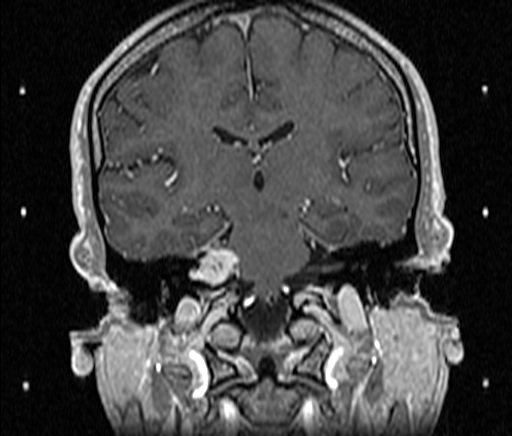
Stereotactic planning MRI (1.5 T), 54-year-old male patient, reformatted in the coronal plane from axial slices. Superior is up; the patient's left is on the viewer's right.
Contrast-enhanced T1-weighted, coronal plane 1 of 3, front to back.
FINDINGS:
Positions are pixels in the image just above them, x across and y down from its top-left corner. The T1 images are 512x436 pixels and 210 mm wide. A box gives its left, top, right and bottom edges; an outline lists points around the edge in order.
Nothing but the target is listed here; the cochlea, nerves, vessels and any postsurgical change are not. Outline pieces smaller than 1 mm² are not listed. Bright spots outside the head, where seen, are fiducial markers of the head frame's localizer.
Right vestibular schwannoma: box (x1=189 y1=248 x2=238 y2=283). It measures 20 mm from side to side and 14 mm from top to bottom in this plane. It enhances and is brighter than brain.
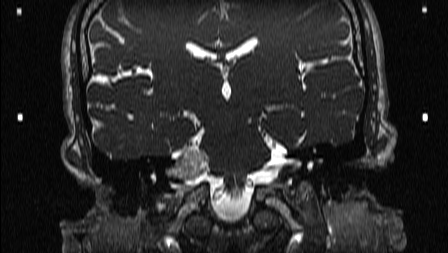
The same plane, high-resolution T2-weighted (CISS).
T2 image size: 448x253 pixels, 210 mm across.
Schwannoma, box (x1=166 y1=149 x2=208 y2=179). It measures 20 mm from side to side and 14 mm from top to bottom in this plane. Its signal is lower than that of CSF on this sequence.
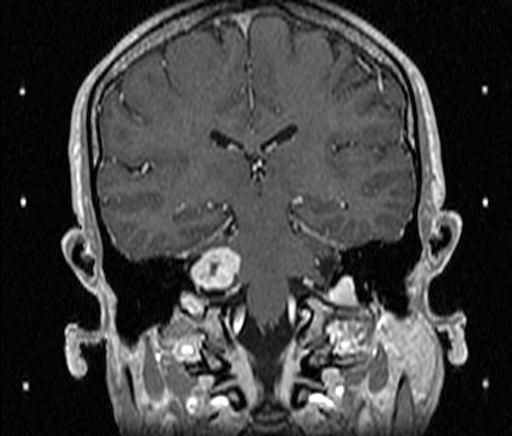
Contrast-enhanced T1-weighted, coronal plane 2 of 3, front to back.
Schwannoma, box (x1=191 y1=247 x2=241 y2=291). It measures 21 mm from side to side and 18 mm from top to bottom in this plane. It enhances and is brighter than brain.
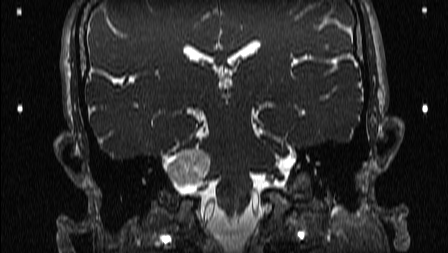
The same plane, high-resolution T2-weighted (CISS).
Schwannoma, box (x1=167 y1=148 x2=211 y2=186). It measures 21 mm from side to side and 18 mm from top to bottom in this plane.
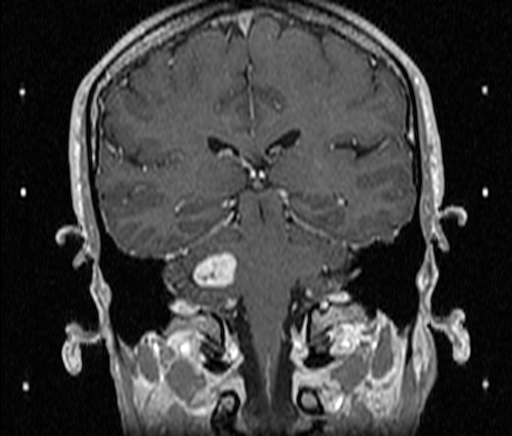
Contrast-enhanced T1-weighted, coronal plane 3 of 3, front to back.
Schwannoma, box (x1=193 y1=252 x2=237 y2=287). It measures 18 mm from side to side and 14 mm from top to bottom in this plane. The lesion enhances.
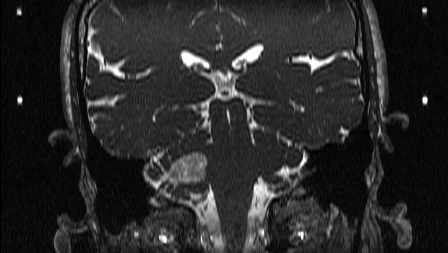
The same plane, high-resolution T2-weighted (CISS).
Schwannoma, box (x1=169 y1=152 x2=207 y2=183). It measures 18 mm from side to side and 15 mm from top to bottom in this plane. Its signal is lower than that of CSF on this sequence.
Summary:
From the outlines on all axial T1 slices, the tumor spans 23 mm from side to side, 18 mm from front to back and 20 mm from bottom to top; its volume is 3.0 cm³.